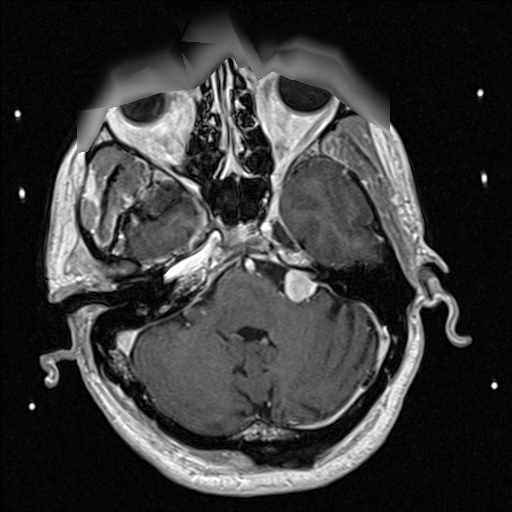
MRI through the posterior fossa, axial plane, 1.5 T. 63-year-old male patient; planning study for stereotactic radiosurgery. Anterior is up and the patient's left is on the viewer's right.
Slice 40 of 120, contrast-enhanced T1-weighted (1.5 mm spacing, numbered from below).
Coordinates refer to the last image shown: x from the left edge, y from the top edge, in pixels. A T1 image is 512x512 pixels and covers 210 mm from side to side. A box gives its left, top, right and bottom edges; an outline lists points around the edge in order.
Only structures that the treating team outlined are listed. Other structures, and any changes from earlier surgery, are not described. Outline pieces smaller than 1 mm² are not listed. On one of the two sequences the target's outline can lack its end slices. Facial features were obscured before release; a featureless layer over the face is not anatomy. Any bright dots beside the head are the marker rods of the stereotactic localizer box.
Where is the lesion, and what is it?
There is a left-sided acoustic neuroma (vestibular schwannoma), box [284, 270, 317, 303]. It measures 14 x 14 mm on this slice (longest diameter and the width at right angles to it). The lesion enhances fairly homogeneously.
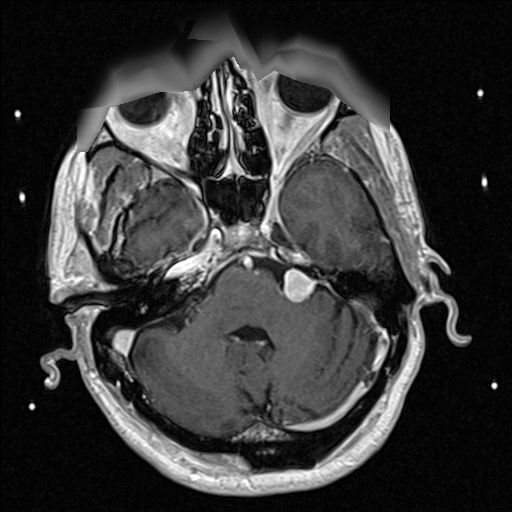
Contrast-enhanced T1-weighted, one slice higher (41/120).
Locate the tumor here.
The tumor on this image: box [284, 268, 315, 303]. It measures 14 x 13 mm on this slice (longest diameter and the width at right angles to it).
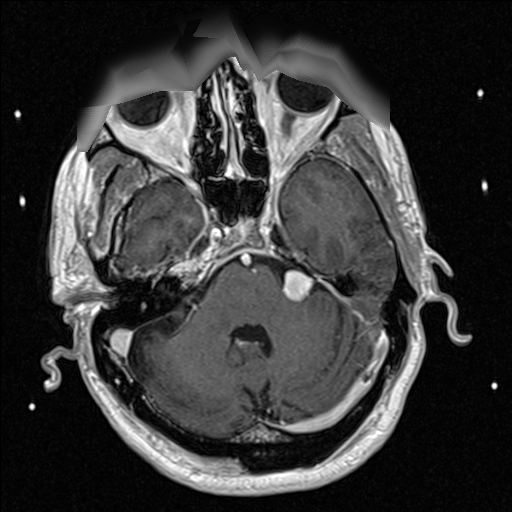
Contrast-enhanced T1-weighted, one slice higher (42/120).
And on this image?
The tumor on this image: box [284, 270, 313, 302]. It measures 13 x 13 mm on this slice (longest diameter and the width at right angles to it).
These levels pass through the middle part of the tumor, which is 14 mm tall in all.